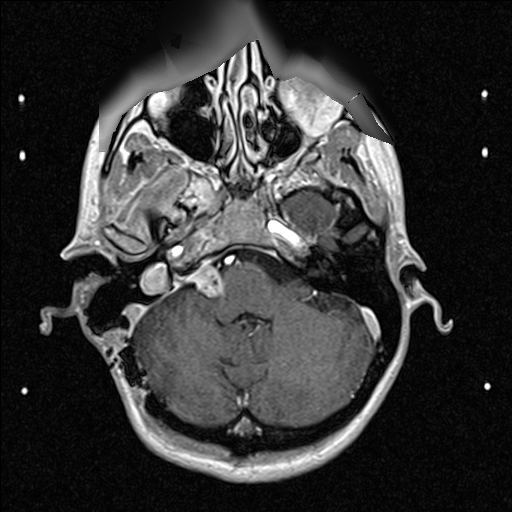
Stereotactic planning MRI (1.5 T), axial, 28-year-old female patient. Standard radiological display.
Post-gadolinium T1-weighted image, slice 30/120 from the bottom; slice spacing 1.5 mm.
FINDINGS:
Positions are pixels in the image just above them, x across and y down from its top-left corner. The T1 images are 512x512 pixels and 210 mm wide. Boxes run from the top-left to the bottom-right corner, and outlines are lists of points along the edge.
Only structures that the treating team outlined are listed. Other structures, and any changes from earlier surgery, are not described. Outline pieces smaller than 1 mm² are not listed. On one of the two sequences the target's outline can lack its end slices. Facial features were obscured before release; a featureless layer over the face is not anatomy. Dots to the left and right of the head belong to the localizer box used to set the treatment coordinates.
On the patient's right side there is a vestibular schwannoma: outline (194, 272), (203, 267), (210, 265), (217, 270), (223, 283), (222, 294), (221, 294), (213, 297), (208, 296), (200, 290), (193, 282), (192, 277). Longest in-plane diameter 15 mm, perpendicular width 11 mm. The lesion enhances.
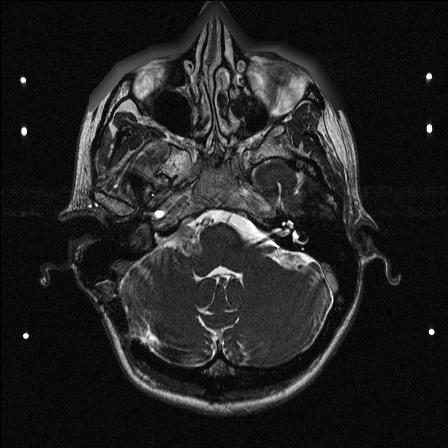
Nearly the same level, CISS, slice 28/80.
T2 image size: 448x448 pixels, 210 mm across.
Schwannoma, outline (189, 226), (196, 231), (199, 243), (198, 251), (190, 253), (186, 252), (184, 250), (178, 248), (173, 241), (172, 236), (173, 234), (182, 227). Longest in-plane diameter 14 mm, perpendicular width 12 mm. Compared with the bright fluid it appears gray.
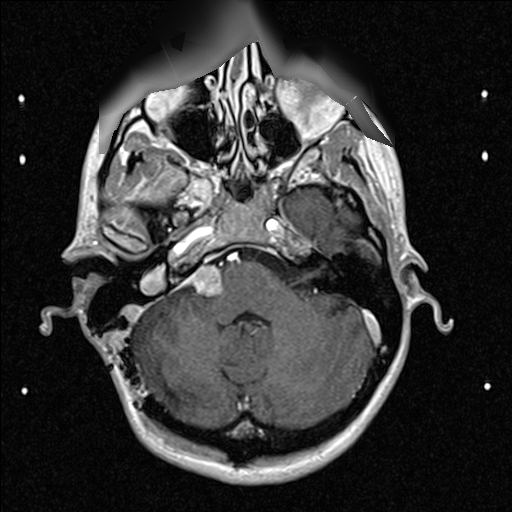
Next slice up, post-gadolinium T1-weighted (31 of 120).
Schwannoma, outline (190, 278), (203, 267), (215, 266), (220, 271), (222, 288), (220, 294), (210, 296), (206, 295), (205, 293), (197, 293), (195, 286), (191, 282). Longest in-plane diameter 14 mm, perpendicular width 13 mm. Enhancement is strong and mostly uniform.
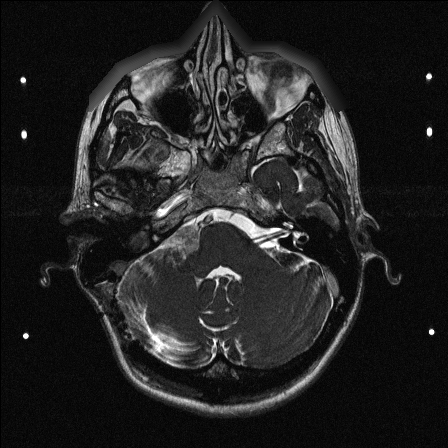
Nearly the same level, CISS, slice 29/80.
Schwannoma, outline (199, 245), (196, 250), (189, 252), (184, 252), (183, 251), (177, 251), (176, 246), (170, 242), (169, 239), (181, 227), (191, 226), (193, 226), (197, 231). Longest in-plane diameter 14 mm, perpendicular width 13 mm.
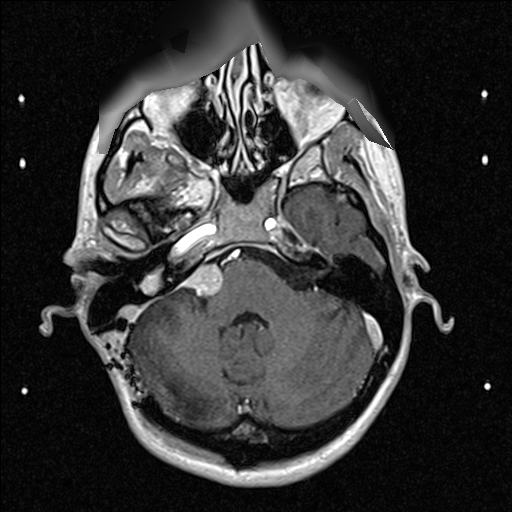
Next slice up, post-gadolinium T1-weighted (32 of 120).
Schwannoma, outline (185, 285), (201, 266), (213, 264), (216, 265), (223, 277), (221, 288), (213, 295), (197, 295), (195, 289). Longest in-plane diameter 16 mm, perpendicular width 12 mm. Enhancement is strong and mostly uniform.
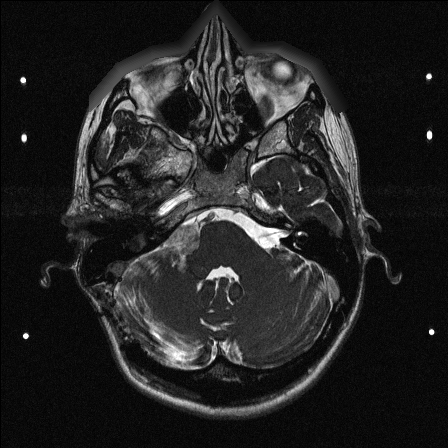
Nearly the same level, CISS, slice 30/80.
Schwannoma, outline (199, 235), (197, 246), (193, 250), (189, 253), (179, 252), (175, 247), (167, 244), (166, 242), (178, 228), (183, 226), (194, 225). Longest in-plane diameter 16 mm, perpendicular width 13 mm.
IMPRESSION:
These levels pass through the lower part of a right vestibular schwannoma that spans 27 mm from bottom to top.